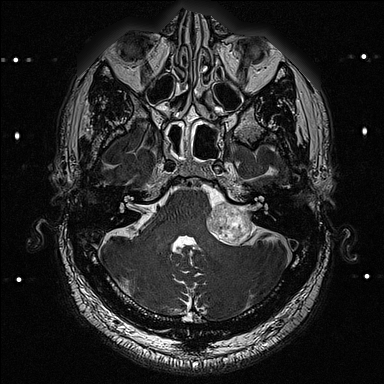
Axial MRI of the head at 1.5 T in a 60-year-old man, acquired for Gamma Knife radiosurgery planning. The patient's right is on the left of the image.
Slice 18 of 40, high-resolution T2-weighted (1.5 mm spacing, numbered from below).
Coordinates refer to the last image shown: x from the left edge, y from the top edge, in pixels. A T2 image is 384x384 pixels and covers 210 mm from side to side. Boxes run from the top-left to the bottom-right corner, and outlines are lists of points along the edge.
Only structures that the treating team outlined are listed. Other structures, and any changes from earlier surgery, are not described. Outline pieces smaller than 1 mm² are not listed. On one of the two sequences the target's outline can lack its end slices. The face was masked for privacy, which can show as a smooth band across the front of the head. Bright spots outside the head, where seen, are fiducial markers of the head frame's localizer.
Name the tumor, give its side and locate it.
Vestibular schwannoma (acoustic neuroma) on the left, outline (252,211), (250,234), (242,242), (233,244), (227,243), (209,231), (207,227), (207,217), (212,209), (225,201). On this slice it is 26 mm along its longest axis and 24 mm across.
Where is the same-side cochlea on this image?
The left cochlea: box (x1=254 y1=196 x2=264 y2=202).
This level passes through the middle part of the tumor, which is 27 mm tall in all.
At their closest over all slices, the outlines of the tumor and the cochlea are 4.6 mm apart.